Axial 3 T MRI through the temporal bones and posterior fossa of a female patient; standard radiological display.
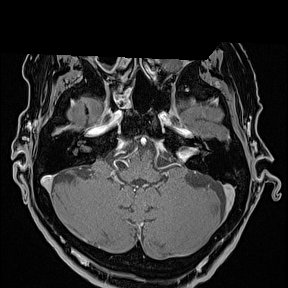
Contrast-enhanced T1-weighted, slice 16 of 44 (counted upward, 1 mm apart).
FINDINGS:
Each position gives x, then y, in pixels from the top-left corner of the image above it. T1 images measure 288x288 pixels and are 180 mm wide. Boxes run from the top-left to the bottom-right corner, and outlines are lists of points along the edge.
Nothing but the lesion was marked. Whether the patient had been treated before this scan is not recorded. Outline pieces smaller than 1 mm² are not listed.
Left vestibular schwannoma: box left=176, top=146, right=199, bottom=162. On this slice it is 15 mm along its longest axis and 10 mm across. The enhancement is patchy, and part of the lesion stays darker.
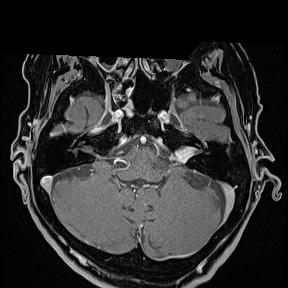
Slice 17 of 44, 1 mm higher.
Tumor: box left=169, top=146, right=202, bottom=164. On this slice it is 22 mm along its longest axis and 11 mm across.
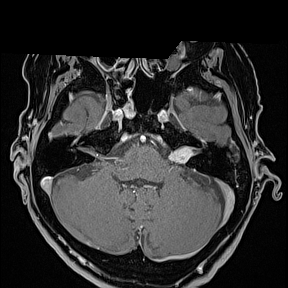
Slice 18 of 44, 1 mm higher.
Tumor: box left=168, top=146, right=201, bottom=164. On this slice it is 21 mm along its longest axis and 11 mm across. It is bright after contrast.
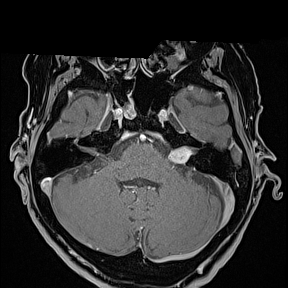
Slice 19 of 44, 1 mm higher.
Tumor: box left=168, top=146, right=199, bottom=164. On this slice it is 20 mm along its longest axis and 11 mm across. It enhances and is brighter than brain.
Impression:
Largest axial size 22 x 11 mm, craniocaudal extent 13 mm, volume 1.1 cm³ (from the T1 outlines on all slices).